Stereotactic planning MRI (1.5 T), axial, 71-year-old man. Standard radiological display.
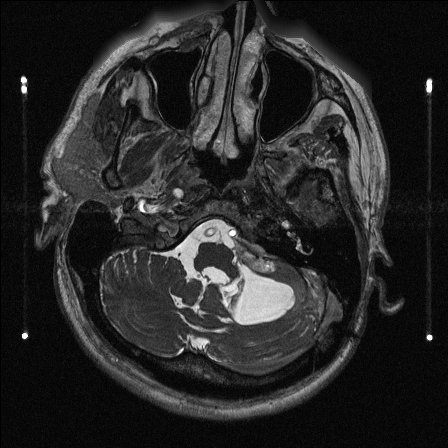
Heavily T2-weighted 3D CISS, slice 18 of 80 (counted upward, 1.5 mm apart).
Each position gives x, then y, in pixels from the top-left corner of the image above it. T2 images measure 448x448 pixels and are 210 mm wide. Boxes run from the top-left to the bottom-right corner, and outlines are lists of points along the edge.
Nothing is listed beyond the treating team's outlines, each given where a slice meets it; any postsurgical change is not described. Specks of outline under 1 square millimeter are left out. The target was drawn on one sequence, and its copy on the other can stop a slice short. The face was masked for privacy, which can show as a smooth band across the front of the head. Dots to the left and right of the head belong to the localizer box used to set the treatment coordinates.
Left vestibular schwannoma: outline (273,272), (259,272), (253,268), (249,261), (245,246), (239,240), (240,238), (242,237), (253,239), (274,255), (275,268). Longest in-plane diameter 22 mm, perpendicular width 11 mm. Compared with the bright fluid it appears gray.
Cochlea on the left, box (x1=286 y1=231 x2=296 y2=239).
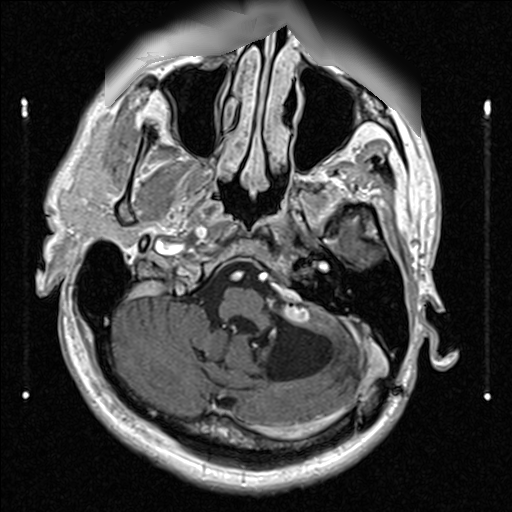
The matching T1-weighted with contrast slice (25 of 120).
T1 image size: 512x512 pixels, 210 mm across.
Tumor: outline (310,320), (307,322), (297,322), (292,320), (287,317), (282,309), (278,292), (270,286), (270,283), (273,282), (277,284), (287,286), (295,290), (299,296), (309,304), (311,315). Longest in-plane diameter 22 mm, perpendicular width 10 mm. Enhancement is heterogeneous, with some poorly enhancing parts.
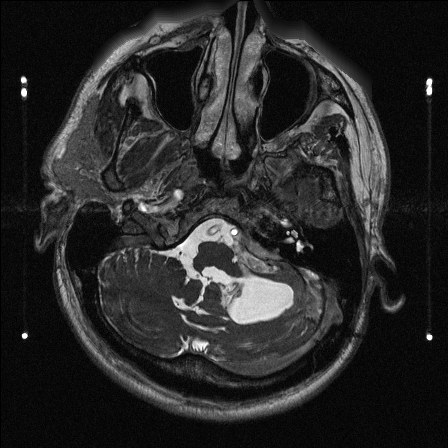
Next slice up, heavily T2-weighted 3D CISS (19 of 80).
Tumor: outline (273,272), (258,272), (249,266), (247,258), (240,246), (240,238), (243,231), (249,232), (262,245), (277,248), (279,252), (279,260). Longest in-plane diameter 24 mm, perpendicular width 16 mm. It is darker than the cerebrospinal fluid.
Cochlea on the left, 2 parts, box (x1=291 y1=229 x2=298 y2=239); box (x1=286 y1=231 x2=290 y2=236).
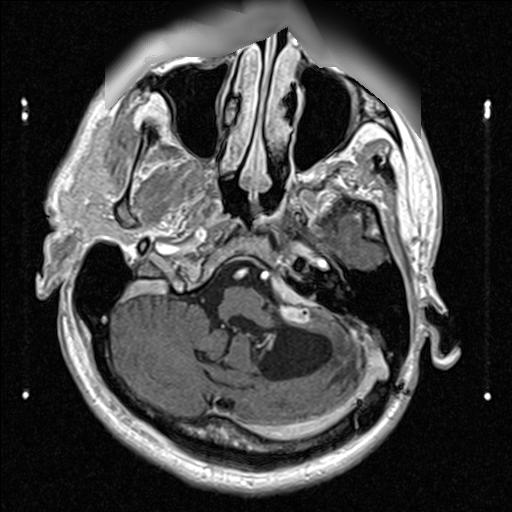
The matching T1-weighted with contrast slice (26 of 120).
Tumor: outline (275,275), (282,277), (296,292), (313,296), (315,310), (310,322), (291,322), (281,315), (280,307), (272,292), (272,280). Longest in-plane diameter 24 mm, perpendicular width 15 mm.
Cochlea on the left, 2 parts, box (x1=329 y1=273 x2=337 y2=283); box (x1=324 y1=274 x2=329 y2=280).
These levels pass through the lower part of a left vestibular schwannoma that spans 27 mm from bottom to top.
The shortest distance from the tumor to the cochlea, over all slices, is 3.3 mm.